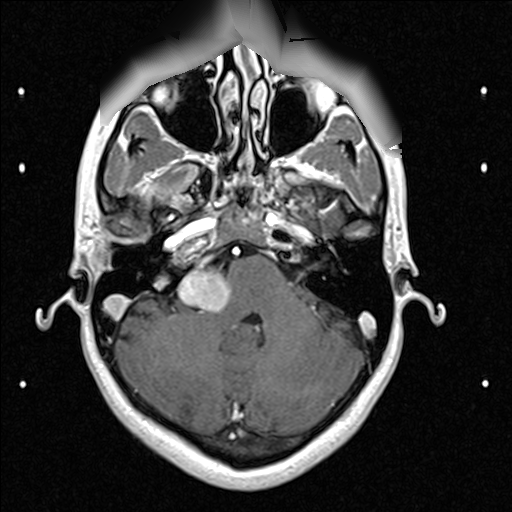
Stereotactic planning MRI (1.5 T), axial, 35-year-old woman. Standard radiological display.
Contrast-enhanced T1-weighted 3D gradient-echo, slice 38 of 120 (counted upward, 1.5 mm apart).
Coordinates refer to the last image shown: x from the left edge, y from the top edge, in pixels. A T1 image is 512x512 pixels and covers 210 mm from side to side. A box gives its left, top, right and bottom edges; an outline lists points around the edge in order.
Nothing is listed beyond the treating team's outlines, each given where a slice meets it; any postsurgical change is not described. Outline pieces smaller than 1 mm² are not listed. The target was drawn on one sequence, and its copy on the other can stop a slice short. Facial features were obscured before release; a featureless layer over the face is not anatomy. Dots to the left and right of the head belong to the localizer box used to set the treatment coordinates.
On the patient's right side there is a vestibular schwannoma: box {"left": 178, "top": 269, "right": 232, "bottom": 313}. It measures 22 x 19 mm on this slice (longest diameter and the width at right angles to it). It enhances strongly and fairly evenly.
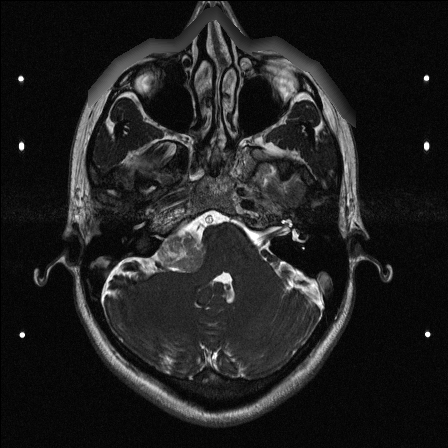
The matching heavily T2-weighted 3D CISS slice (25 of 80).
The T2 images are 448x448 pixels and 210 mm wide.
The tumor on this image: box {"left": 158, "top": 233, "right": 206, "bottom": 273}. It measures 23 x 20 mm on this slice (longest diameter and the width at right angles to it). Compared with the bright fluid it appears gray.
The right cochlea: box {"left": 137, "top": 222, "right": 145, "bottom": 228}.
This level passes through the lower part of a right vestibular schwannoma that spans 21 mm from bottom to top.
At their closest over all slices, the outlines of the tumor and the cochlea are 3.4 mm apart.